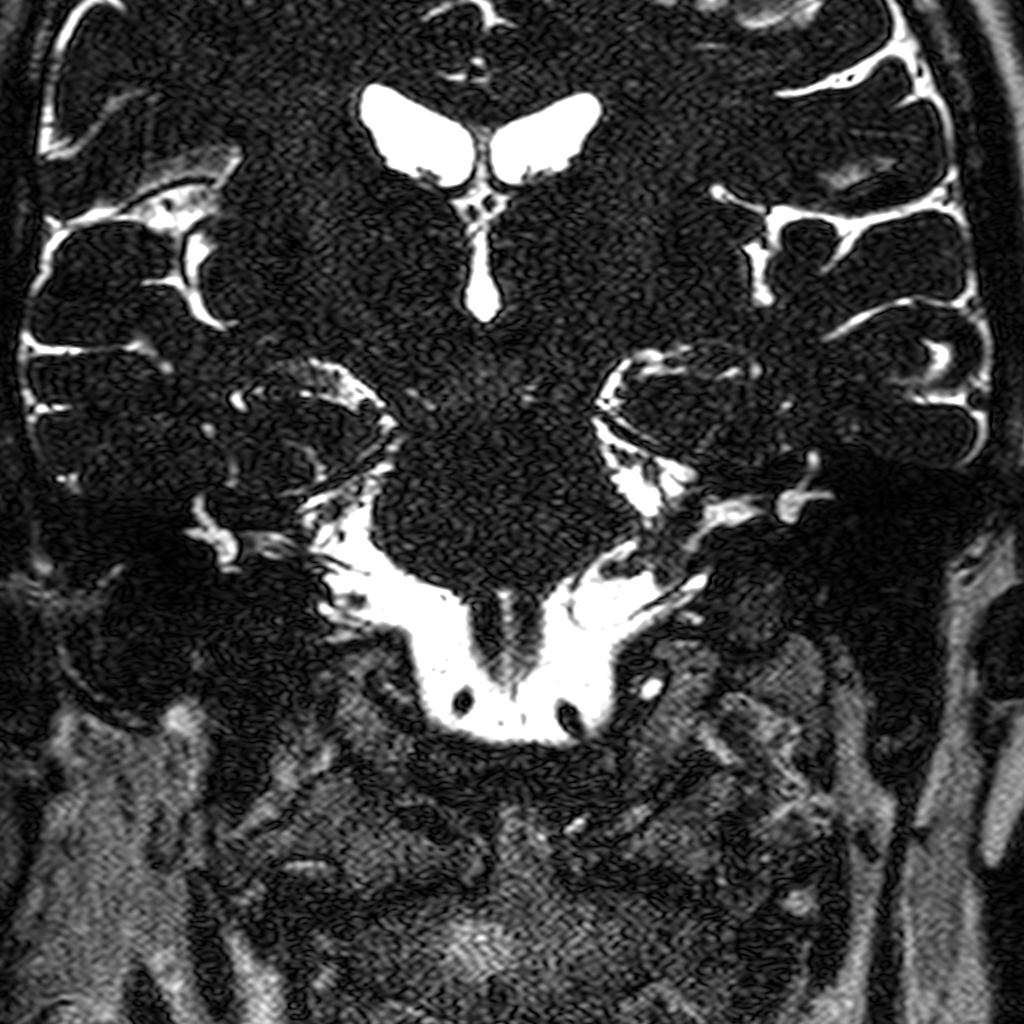
Coronal MRI of the internal auditory canals at 1.5 T in a man, from routine clinical care. The patient's right is on the left of the image.
Slice 38 of 70, T2-weighted 3D DRIVE (0.6 mm spacing, numbered from anterior to posterior).
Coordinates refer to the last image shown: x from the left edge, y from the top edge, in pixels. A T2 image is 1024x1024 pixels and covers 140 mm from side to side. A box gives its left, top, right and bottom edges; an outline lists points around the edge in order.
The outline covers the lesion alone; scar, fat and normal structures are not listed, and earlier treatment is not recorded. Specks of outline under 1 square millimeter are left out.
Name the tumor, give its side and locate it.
Vestibular schwannoma (acoustic neuroma) on the left, outline (x=703, y=489), (x=687, y=489), (x=675, y=508), (x=662, y=508), (x=653, y=525), (x=627, y=521), (x=627, y=530), (x=638, y=536), (x=640, y=543), (x=623, y=562), (x=602, y=562), (x=604, y=577), (x=647, y=575), (x=656, y=579), (x=675, y=575), (x=690, y=555), (x=686, y=544), (x=699, y=538), (x=707, y=505). On this slice it is 18 mm along its longest axis and 9.9 mm across. Compared with the bright fluid it appears gray.
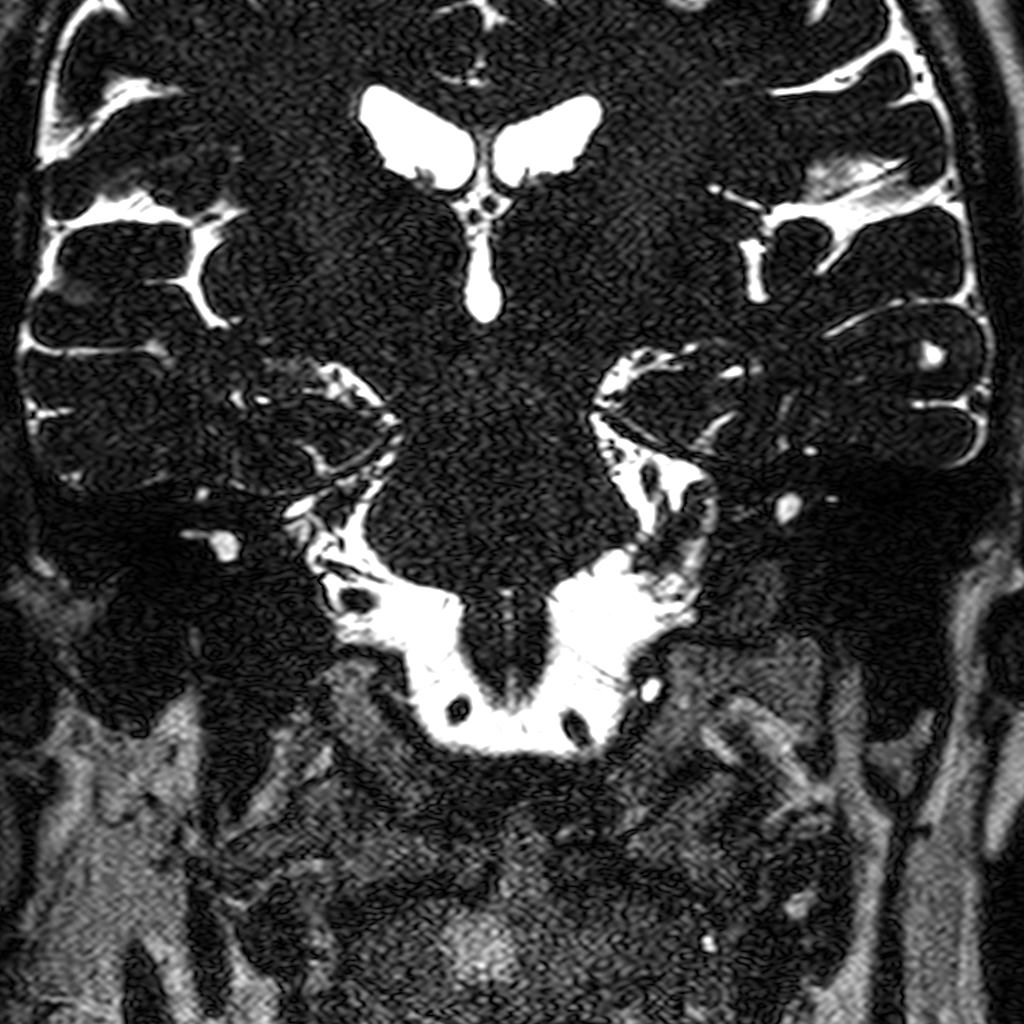
Slice 40 of 70, 1.2 mm further back.
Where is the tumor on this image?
Schwannoma, outline (x=706, y=487), (x=691, y=487), (x=678, y=510), (x=658, y=505), (x=654, y=534), (x=636, y=548), (x=627, y=565), (x=630, y=572), (x=644, y=577), (x=636, y=586), (x=639, y=593), (x=659, y=597), (x=697, y=554), (x=694, y=544), (x=709, y=509). On this slice it is 17 mm along its longest axis and 8.1 mm across. It is darker than the cerebrospinal fluid.
These levels pass through the front part of a left vestibular schwannoma (acoustic neuroma) that spans 20 mm from front to back.